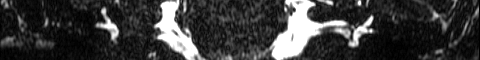
Coronal 3 T MRI through the temporal bones and posterior fossa of a female patient; standard radiological display.
Slice 22 of 50, high-resolution T2-weighted (DRIVE) (0.4 mm spacing, numbered from anterior to posterior).
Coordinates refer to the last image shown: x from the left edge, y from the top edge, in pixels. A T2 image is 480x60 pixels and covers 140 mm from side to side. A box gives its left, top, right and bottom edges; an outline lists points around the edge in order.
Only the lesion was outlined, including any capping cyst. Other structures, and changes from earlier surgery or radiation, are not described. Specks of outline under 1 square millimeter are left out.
Vestibular schwannoma on the right, outline [121,21], [122,28], [124,28], [125,35], [127,37], [149,37], [149,36], [152,36], [152,34], [153,34], [154,24], [145,22], [142,17], [128,16], [126,19]. On this slice it is 10 mm along its longest axis and 7 mm across. Its signal is lower than that of CSF on this sequence.
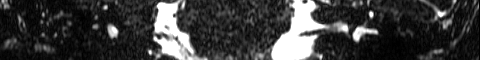
1.2 mm further back: slice 25/50.
Schwannoma, outline [123,20], [123,23], [125,23], [126,28], [128,29], [128,31], [130,31], [133,37], [153,37], [152,33], [155,29], [155,26], [153,25], [153,23], [146,22], [144,17], [127,16], [127,18]. On this slice it is 10 mm along its longest axis and 6.6 mm across.
These levels pass through the middle part of the tumor, which measures 8 mm from front to back in all.